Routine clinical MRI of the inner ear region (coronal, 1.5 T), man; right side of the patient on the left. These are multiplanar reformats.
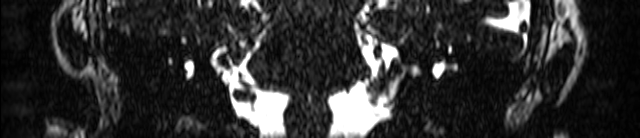
Slice 39 of 60, T2-weighted (0.4 mm spacing, numbered from anterior to posterior).
FINDINGS:
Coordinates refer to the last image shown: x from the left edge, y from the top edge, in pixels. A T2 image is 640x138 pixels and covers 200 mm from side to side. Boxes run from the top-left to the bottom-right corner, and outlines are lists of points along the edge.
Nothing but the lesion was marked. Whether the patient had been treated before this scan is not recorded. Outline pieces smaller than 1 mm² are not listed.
On the patient's left side there is an acoustic neuroma (vestibular schwannoma): outline (399, 57), (395, 57), (389, 65), (380, 65), (379, 73), (376, 79), (367, 85), (367, 91), (369, 91), (370, 96), (388, 94), (391, 83), (400, 82), (400, 80), (396, 77), (397, 74), (400, 73), (401, 61). It measures 15 x 8.1 mm on this slice (longest diameter and the width at right angles to it). Compared with the bright fluid it appears gray.
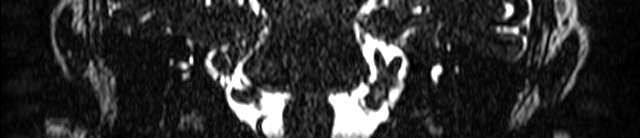
Slice 42 of 60.
The tumor on this image: outline (402, 56), (396, 56), (389, 64), (380, 65), (378, 78), (374, 84), (369, 85), (370, 91), (366, 96), (366, 104), (369, 108), (377, 110), (388, 98), (389, 90), (400, 83), (400, 80), (393, 76), (401, 69). It measures 19 x 8.2 mm on this slice (longest diameter and the width at right angles to it).
Impression:
These levels pass through the middle part of the tumor, which measures 15 mm from front to back in all.